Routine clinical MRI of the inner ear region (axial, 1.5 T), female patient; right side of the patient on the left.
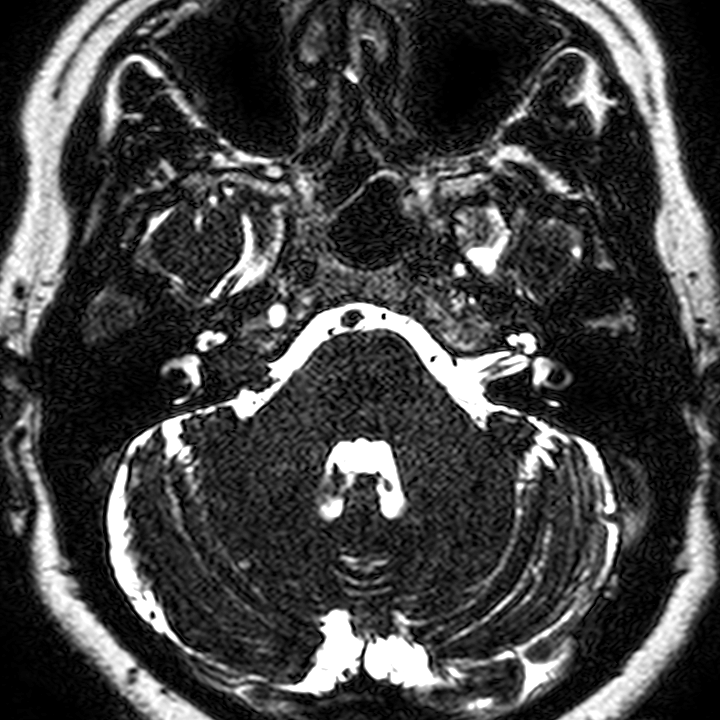
High-resolution T2-weighted (DRIVE), slice 34 of 67 (counted upward, 0.6 mm apart).
Findings:
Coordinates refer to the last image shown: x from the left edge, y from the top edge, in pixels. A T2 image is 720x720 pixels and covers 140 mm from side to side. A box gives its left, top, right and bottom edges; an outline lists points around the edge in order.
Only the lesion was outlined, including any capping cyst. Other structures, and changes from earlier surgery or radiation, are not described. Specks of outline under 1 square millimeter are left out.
Vestibular schwannoma on the right, outline (203,355), (206,367), (214,377), (219,391), (227,398), (235,398), (237,391), (242,387), (254,393), (261,393), (272,387), (268,378), (268,368), (262,364), (258,353), (240,342), (226,342), (207,349). It measures 15 x 11 mm on this slice (longest diameter and the width at right angles to it). Its signal is lower than that of CSF on this sequence.
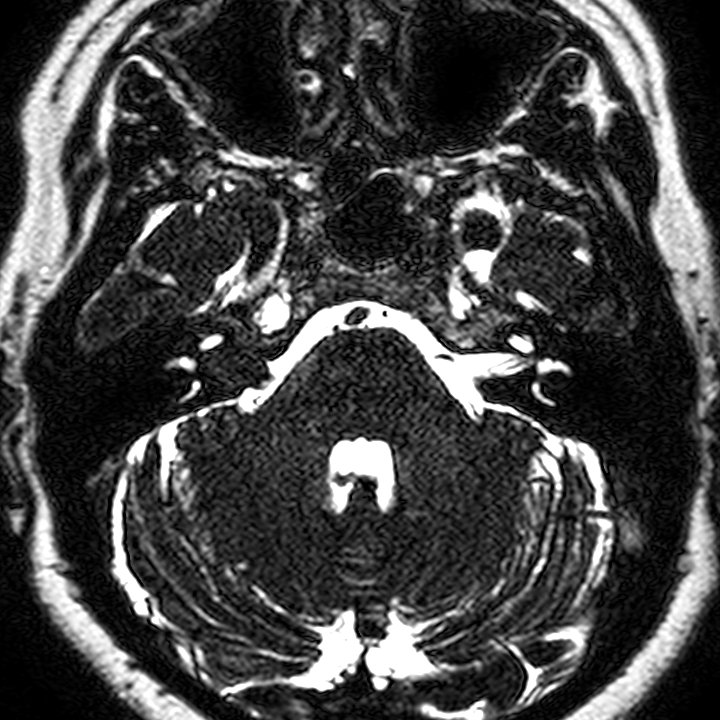
Slice 36 of 67.
The tumor on this image: outline (204,356), (204,362), (211,371), (213,379), (234,394), (242,394), (249,388), (262,384), (267,377), (267,369), (254,353), (244,349), (211,349). It measures 13 x 8.9 mm on this slice (longest diameter and the width at right angles to it).
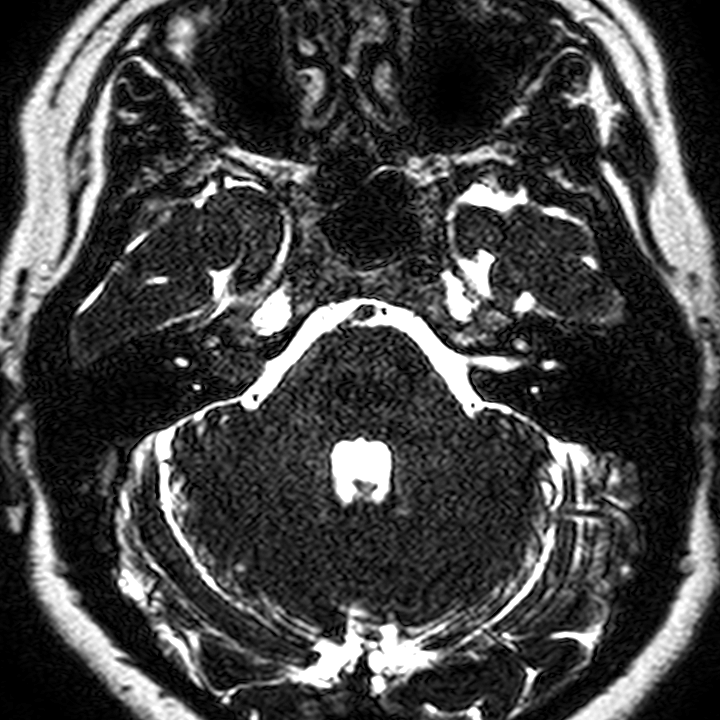
Slice 38 of 67.
The tumor on this image: outline (210,363), (210,370), (216,377), (231,382), (240,390), (244,390), (253,384), (261,373), (261,364), (255,357), (246,356), (242,353), (233,351), (219,353). It measures 10 x 7.2 mm on this slice (longest diameter and the width at right angles to it).
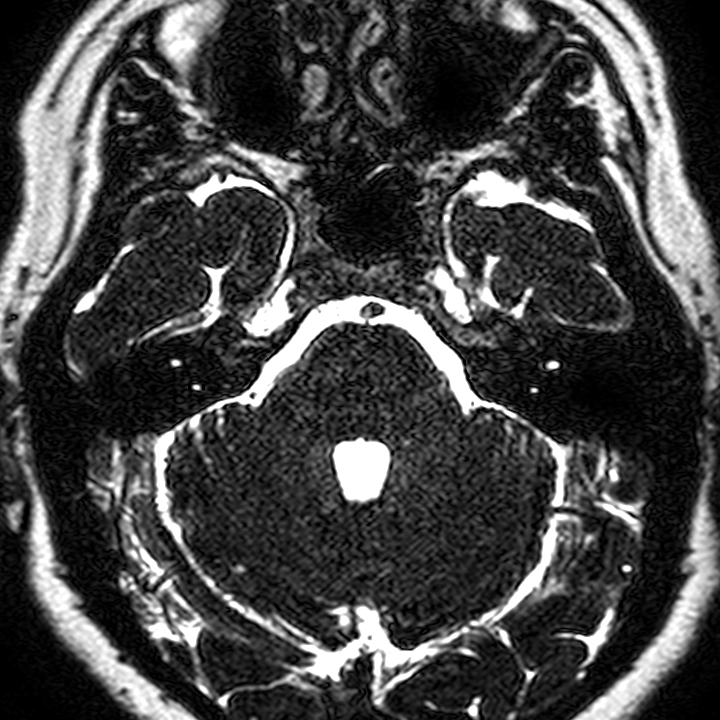
Slice 40 of 67.
The tumor on this image: outline (221,353), (219,357), (219,362), (224,367), (229,369), (235,378), (242,382), (252,382), (258,379), (259,363), (253,358), (241,357), (233,352). It measures 8.8 x 5.2 mm on this slice (longest diameter and the width at right angles to it).
Summary:
These levels pass through the upper part of a right vestibular schwannoma that spans 7.8 mm from bottom to top.